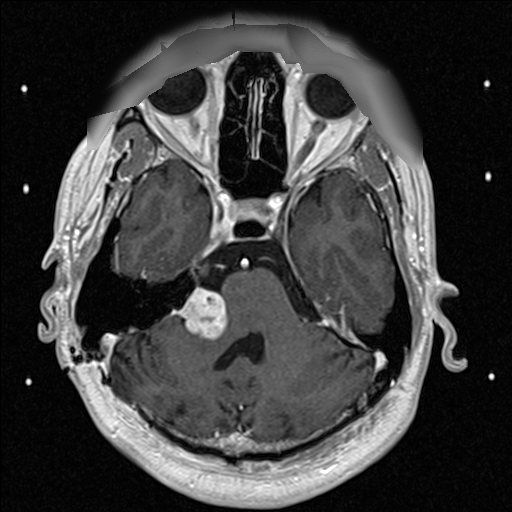
Stereotactic planning MRI (1.5 T), axial, 33-year-old male patient. Standard radiological display.
T1-weighted with contrast image, slice 39/120 from the bottom; slice spacing 1.5 mm.
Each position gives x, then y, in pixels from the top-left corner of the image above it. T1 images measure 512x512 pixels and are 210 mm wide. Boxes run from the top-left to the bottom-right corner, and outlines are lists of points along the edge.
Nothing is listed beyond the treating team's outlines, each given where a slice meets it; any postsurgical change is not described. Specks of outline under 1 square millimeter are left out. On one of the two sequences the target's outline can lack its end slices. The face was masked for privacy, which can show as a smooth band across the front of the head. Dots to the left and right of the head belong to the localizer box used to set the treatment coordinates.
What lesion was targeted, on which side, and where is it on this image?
There is a right-sided vestibular schwannoma (acoustic neuroma), outline (179,315), (180,310), (196,288), (201,288), (219,294), (224,300), (227,316), (226,327), (222,334), (215,339), (204,338), (199,334), (189,331), (185,324), (185,319). It measures 23 x 20 mm on this slice (longest diameter and the width at right angles to it). It is bright after contrast.
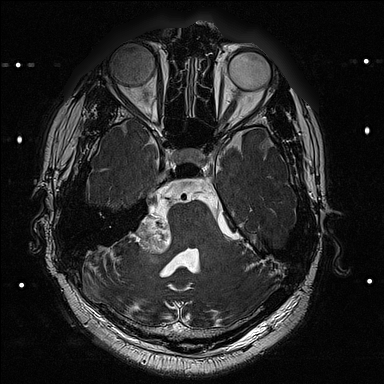
Nearly the same level, thin-slice T2-weighted TSE, slice 30/40.
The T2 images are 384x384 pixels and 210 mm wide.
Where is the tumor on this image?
Tumor: outline (148,213), (165,219), (169,225), (170,243), (166,249), (161,252), (151,251), (150,249), (142,246), (139,241), (139,237), (135,234), (135,230). It measures 23 x 20 mm on this slice (longest diameter and the width at right angles to it).
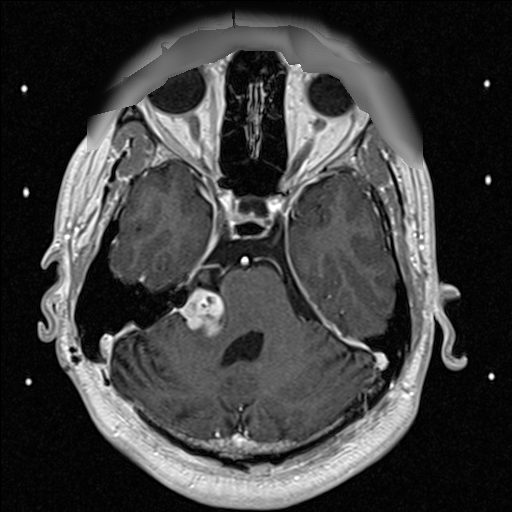
T1-weighted with contrast, one slice higher (40/120).
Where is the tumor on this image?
Tumor: outline (224,303), (223,326), (216,334), (212,336), (190,329), (187,325), (186,319), (181,314), (182,307), (184,306), (197,289), (216,294), (221,298). It measures 20 x 18 mm on this slice (longest diameter and the width at right angles to it). It enhances unevenly, with darker areas inside.
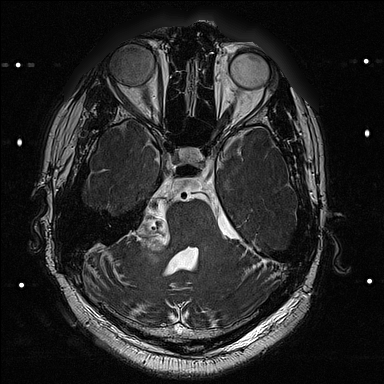
Nearly the same level, thin-slice T2-weighted TSE, slice 31/40.
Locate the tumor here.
Tumor: outline (168,226), (167,242), (162,248), (159,249), (143,244), (141,241), (140,237), (136,234), (136,228), (138,227), (148,215), (162,218), (166,221). It measures 20 x 18 mm on this slice (longest diameter and the width at right angles to it).
These levels pass through the upper part of the tumor, which is 22 mm tall in all.